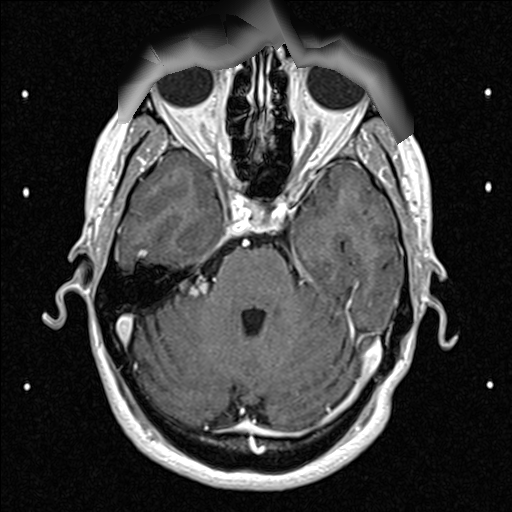
Axial MRI of the head at 1.5 T in a 59-year-old woman, acquired for Gamma Knife radiosurgery planning. The patient's right is on the left of the image.
Post-gadolinium T1-weighted, slice 48 of 120 (counted upward, 1.5 mm apart).
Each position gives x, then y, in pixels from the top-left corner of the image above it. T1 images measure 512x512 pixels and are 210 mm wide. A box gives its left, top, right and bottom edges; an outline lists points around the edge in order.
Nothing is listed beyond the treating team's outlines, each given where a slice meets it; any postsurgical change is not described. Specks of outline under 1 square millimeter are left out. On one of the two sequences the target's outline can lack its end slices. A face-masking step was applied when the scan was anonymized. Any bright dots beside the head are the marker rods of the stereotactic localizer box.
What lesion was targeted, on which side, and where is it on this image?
There is a right-sided acoustic neuroma (vestibular schwannoma), box x1=179, y1=280, x2=208, y2=299. On this slice it is 12 mm along its longest axis and 8.5 mm across. It is largely non-enhancing inside, a cystic-looking pattern.
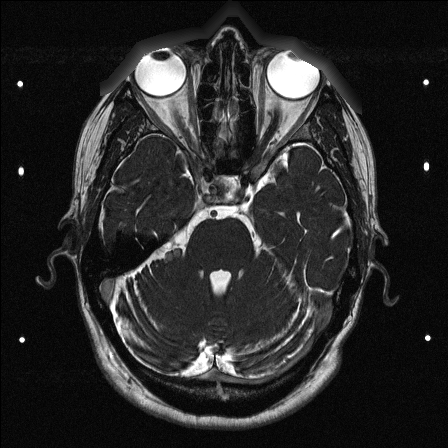
Thin-slice T2-weighted CISS image at about the same level (slice 43 of 80).
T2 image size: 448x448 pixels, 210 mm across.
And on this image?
Tumor: box x1=165, y1=248, x2=181, y2=260. On this slice it is 7.5 mm along its longest axis and 6.1 mm across. It is darker than the cerebrospinal fluid.
This level passes through the upper part of a right acoustic neuroma (vestibular schwannoma) that spans 18 mm from bottom to top.